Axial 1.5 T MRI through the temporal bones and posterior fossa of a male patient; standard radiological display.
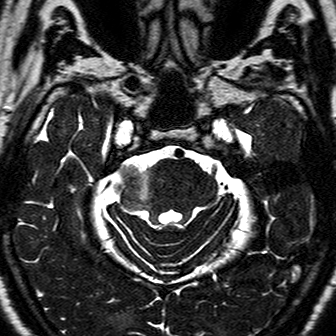
T2-weighted 3D DRIVE, slice 32 of 50 (counted upward, 0.7 mm apart).
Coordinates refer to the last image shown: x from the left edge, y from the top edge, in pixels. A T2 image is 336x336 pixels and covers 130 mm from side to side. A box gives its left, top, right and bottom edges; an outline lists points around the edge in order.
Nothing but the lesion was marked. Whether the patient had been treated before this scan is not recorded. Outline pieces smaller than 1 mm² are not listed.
There is a right-sided acoustic neuroma (vestibular schwannoma), outline (123,165), (117,170), (117,175), (122,179), (122,181), (116,182), (114,184), (114,190), (120,196), (120,201), (125,209), (130,210), (132,207), (137,205), (140,199), (142,174), (140,174), (138,172), (138,169), (133,165). Longest in-plane diameter 18 mm, perpendicular width 12 mm. Its signal is lower than that of CSF on this sequence.
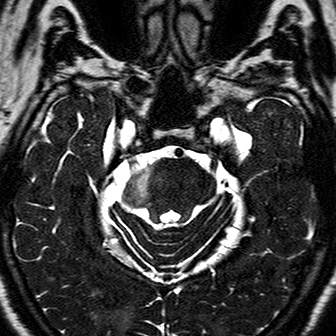
1.4 mm higher: slice 34/50.
Tumor: outline (145,172), (131,174), (131,176), (127,180), (127,184), (124,190), (124,195), (122,198), (123,202), (129,203), (132,206), (138,206), (140,204), (142,199), (142,194), (139,187), (139,178). Longest in-plane diameter 14 mm, perpendicular width 9.6 mm. The tumor's outline ends on this slice.
These levels pass through the upper part of the tumor, which is 18 mm tall in all.